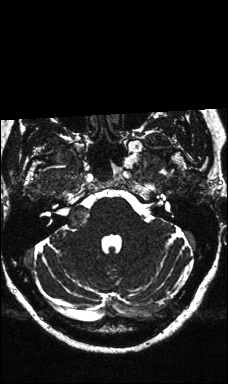
Routine MRI of the internal auditory meatuses and cerebellopontine angles, axial plane, 1.5 T, woman. The patient's left is on the viewer's right.
Thin-slice T2-weighted CISS image, slice 31/60 from the bottom; slice spacing 0.6 mm.
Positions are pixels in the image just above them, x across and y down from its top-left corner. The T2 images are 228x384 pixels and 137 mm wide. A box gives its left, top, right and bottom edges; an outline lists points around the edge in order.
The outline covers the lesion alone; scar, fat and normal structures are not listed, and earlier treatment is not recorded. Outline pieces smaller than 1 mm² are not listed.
Vestibular schwannoma (acoustic neuroma) on the right, outline (x=84, y=205), (x=78, y=204), (x=78, y=205), (x=74, y=206), (x=73, y=208), (x=71, y=208), (x=71, y=210), (x=69, y=212), (x=69, y=215), (x=67, y=217), (x=68, y=227), (x=70, y=229), (x=82, y=229), (x=88, y=223), (x=88, y=221), (x=90, y=219), (x=91, y=211), (x=88, y=208), (x=86, y=208). Longest in-plane diameter 17 mm, perpendicular width 14 mm. It is darker than the cerebrospinal fluid.
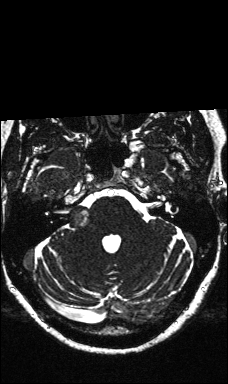
Slice 33 of 60.
The tumor on this image: outline (x=73, y=207), (x=71, y=209), (x=71, y=214), (x=70, y=214), (x=70, y=224), (x=71, y=224), (x=71, y=226), (x=74, y=228), (x=80, y=228), (x=80, y=227), (x=85, y=227), (x=86, y=225), (x=88, y=225), (x=88, y=223), (x=90, y=221), (x=89, y=210), (x=86, y=207), (x=81, y=207), (x=81, y=206). Longest in-plane diameter 14 mm, perpendicular width 14 mm.
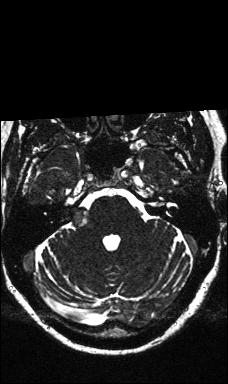
Slice 35 of 60.
The tumor on this image: outline (x=73, y=207), (x=71, y=210), (x=72, y=223), (x=76, y=229), (x=82, y=229), (x=86, y=226), (x=86, y=224), (x=88, y=222), (x=89, y=212), (x=87, y=211), (x=87, y=209), (x=85, y=207). Longest in-plane diameter 14 mm, perpendicular width 12 mm.
These levels pass through the upper part of the tumor, which is 13 mm tall in all.